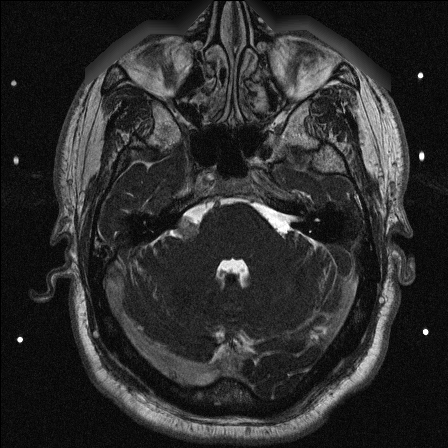
Axial MRI of the head at 1.5 T in a 52-year-old male patient, acquired for Gamma Knife radiosurgery planning. The patient's right is on the left of the image.
Slice 31 of 80, CISS (1.5 mm spacing, numbered from below).
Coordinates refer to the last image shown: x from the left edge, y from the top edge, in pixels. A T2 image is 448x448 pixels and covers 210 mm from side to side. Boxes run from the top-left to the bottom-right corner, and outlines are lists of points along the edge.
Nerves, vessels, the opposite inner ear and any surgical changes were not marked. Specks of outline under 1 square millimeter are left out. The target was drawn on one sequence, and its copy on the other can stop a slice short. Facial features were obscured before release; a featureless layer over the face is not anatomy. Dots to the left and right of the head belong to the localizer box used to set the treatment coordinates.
Right vestibular schwannoma: box x1=178, y1=218, x2=199, y2=241. It measures 11 x 9.4 mm on this slice (longest diameter and the width at right angles to it). Its signal is lower than that of CSF on this sequence.
This level passes through the upper part of the tumor, which is 9 mm tall in all.